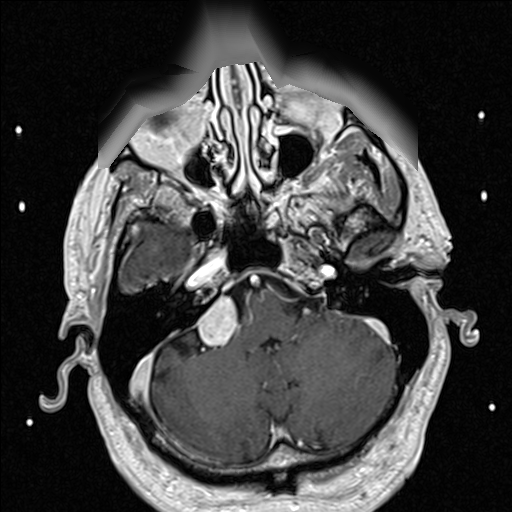
MRI through the posterior fossa, axial plane, 1.5 T. 58-year-old male patient; planning study for stereotactic radiosurgery. Anterior is up and the patient's left is on the viewer's right.
Contrast-enhanced T1-weighted 3D gradient-echo, slice 41 of 120 (counted upward, 1.5 mm apart).
FINDINGS:
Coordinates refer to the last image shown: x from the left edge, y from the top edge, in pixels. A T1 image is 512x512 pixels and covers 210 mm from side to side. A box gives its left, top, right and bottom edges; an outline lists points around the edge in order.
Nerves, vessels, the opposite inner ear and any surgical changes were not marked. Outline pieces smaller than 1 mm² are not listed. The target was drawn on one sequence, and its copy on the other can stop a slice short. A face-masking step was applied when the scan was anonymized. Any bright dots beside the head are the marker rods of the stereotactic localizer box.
There is a right-sided vestibular schwannoma, outline (210, 346), (203, 342), (200, 336), (198, 327), (199, 319), (218, 299), (225, 296), (230, 297), (234, 304), (238, 322), (235, 332), (229, 342), (217, 346). Longest in-plane diameter 22 mm, perpendicular width 16 mm. Enhancement is strong and mostly uniform.
Cochlea on the right, box [175, 293, 186, 304].
IMPRESSION:
This level passes through the lower part of the tumor, which is 24 mm tall in all.
The shortest distance from the tumor to the cochlea, over all slices, is 1 mm.